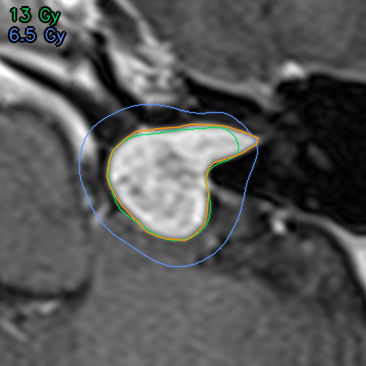
Radiosurgery plan review: outlines and dose lines on magnified axial MRI, field 50 mm wide, radiological orientation. 53-year-old male patient.
Post-gadolinium T1-weighted, largest cross-section of the target.
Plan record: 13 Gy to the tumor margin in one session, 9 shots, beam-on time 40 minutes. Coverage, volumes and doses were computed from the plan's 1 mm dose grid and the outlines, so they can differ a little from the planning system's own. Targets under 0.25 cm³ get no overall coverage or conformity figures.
Orange: the target, a left vestibular schwannoma. Green: the 13 Gy prescription isodose line. Blue: the 6.5 Gy line, half the prescription. The prescription line covers about 93% of the target on this slice.
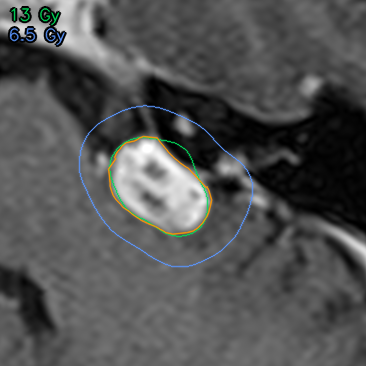
Upper level, post-gadolinium T1-weighted.
The prescription line covers about 97% of the target on this slice.
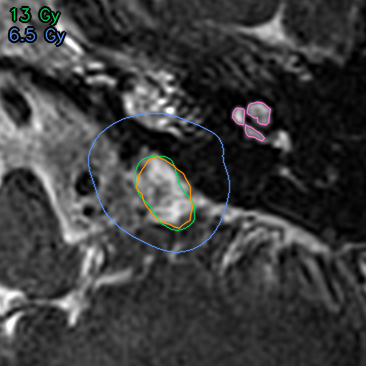
Cochlear level, thin-slice T2-weighted TSE.
The pink line outlines the left cochlea. The prescription line covers about 92% of the target on this slice. The cochlea lies outside the 6.5 Gy line on this slice.
Target 1.5 cm³; prescription isodose volume 1.5 cm³; coverage ~94%; selectivity ~0.92; Paddick conformity index ~0.87; gradient index ~3.1; maximum dose ~26 Gy (prescription at the 50% isodose).
Whole-cochlea dose: mean ~2.5 Gy, maximum ~4.7 Gy.